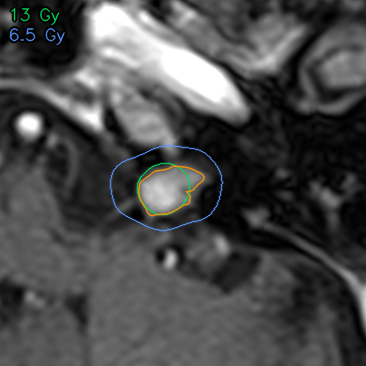
Gamma Knife treatment plan for a 63-year-old female patient, shown on enlarged axial MRI (50 mm across). The patient's right is on the left of the image.
Contrast-enhanced T1-weighted 3D gradient-echo, lower part of the target.
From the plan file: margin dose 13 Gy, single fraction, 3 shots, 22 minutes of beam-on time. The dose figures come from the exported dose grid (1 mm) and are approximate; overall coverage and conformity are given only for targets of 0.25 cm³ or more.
The orange line is the outline of the target, a left acoustic neuroma (vestibular schwannoma). The green line is the prescription isodose, 13 Gy, and the blue line is half of it, 6.5 Gy. On this slice about 84% of the target is inside the prescription isodose, and the rest lies outside it.
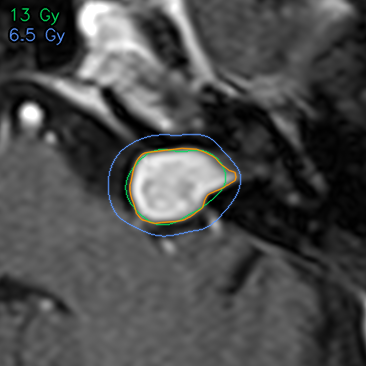
Contrast-enhanced T1-weighted 3D gradient-echo, largest cross-section of the target.
On this slice about 95% of the target is inside the prescription isodose.
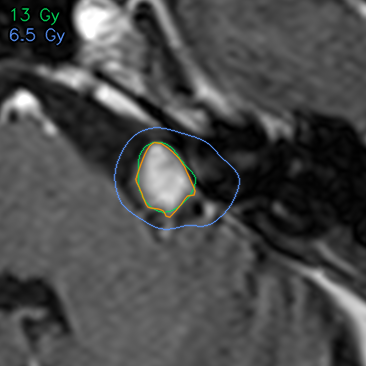
Contrast-enhanced T1-weighted 3D gradient-echo, upper part of the target.
On this slice about 97% of the target is inside the prescription isodose.
Target 0.57 cm³; prescription isodose volume 0.60 cm³; coverage ~94%; selectivity ~0.89; Paddick conformity index ~0.84; gradient index ~2.7; maximum dose ~25 Gy (prescription at the 51% isodose).